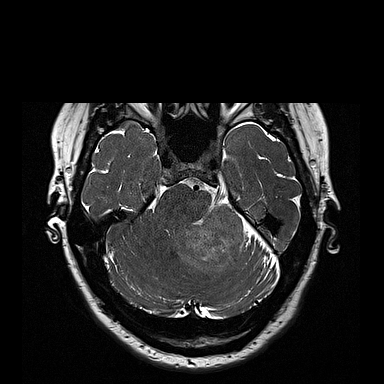
Axial MRI of the internal auditory canals at 3 T in a female patient, from routine clinical care. The patient's right is on the left of the image.
Heavily T2-weighted, slice 52 of 80 (counted upward, 0.5 mm apart).
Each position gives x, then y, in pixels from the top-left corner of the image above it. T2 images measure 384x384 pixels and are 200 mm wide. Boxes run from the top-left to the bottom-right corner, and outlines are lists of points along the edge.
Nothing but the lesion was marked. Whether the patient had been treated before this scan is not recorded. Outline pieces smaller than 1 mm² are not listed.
There is a left-sided vestibular schwannoma, box {"x1": 183, "y1": 205, "x2": 243, "y2": 262}. On this slice it is 34 mm along its longest axis and 29 mm across. Its signal is lower than that of CSF on this sequence.
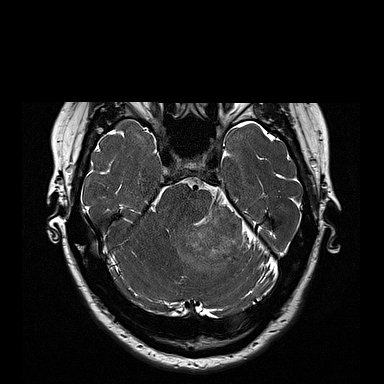
Slice 54 of 80.
Schwannoma, box {"x1": 184, "y1": 207, "x2": 241, "y2": 257}. On this slice it is 33 mm along its longest axis and 25 mm across.
These levels pass through the middle part of a left vestibular schwannoma that spans 35 mm from bottom to top.